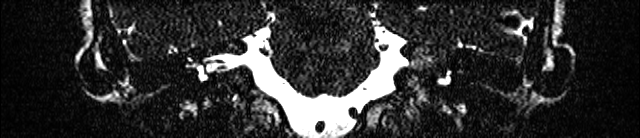
Routine clinical MRI of the inner ear region (coronal, 1.5 T), woman; right side of the patient on the left. The slices were reformatted from a 3D acquisition.
Slice 32 of 68, T2-weighted (0.4 mm spacing, numbered from anterior to posterior).
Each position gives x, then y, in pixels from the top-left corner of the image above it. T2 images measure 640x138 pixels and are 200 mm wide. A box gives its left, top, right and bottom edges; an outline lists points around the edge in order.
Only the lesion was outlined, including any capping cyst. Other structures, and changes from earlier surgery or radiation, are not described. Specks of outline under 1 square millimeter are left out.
Vestibular schwannoma (acoustic neuroma) on the left, outline [411, 50], [412, 54], [409, 56], [411, 71], [416, 71], [418, 75], [442, 75], [441, 71], [443, 67], [450, 64], [449, 52], [446, 52], [444, 48], [415, 46], [414, 49]. It measures 13 x 12 mm on this slice (longest diameter and the width at right angles to it). Compared with the bright fluid it appears gray.
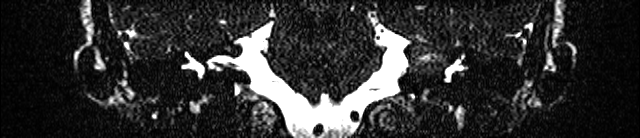
Slice 35 of 68.
Tumor: outline [409, 56], [409, 71], [416, 75], [443, 75], [444, 69], [452, 65], [450, 60], [450, 52], [448, 52], [444, 47], [417, 45], [413, 50], [411, 50], [411, 54]. It measures 14 x 12 mm on this slice (longest diameter and the width at right angles to it). It is darker than the cerebrospinal fluid.
These levels pass through the middle part of the tumor, which measures 13 mm from front to back in all.